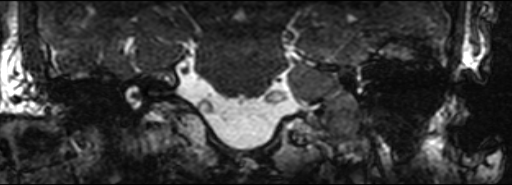
Routine MRI of the internal auditory meatuses and cerebellopontine angles, coronal plane, 1.5 T, female patient. The patient's left is on the viewer's right. The slices are somewhat oblique; heights and depths follow the stack. The slices were reformatted from a 3D acquisition.
Thin-slice T2-weighted, slice 19 of 38 (counted from the front, 0.8 mm apart).
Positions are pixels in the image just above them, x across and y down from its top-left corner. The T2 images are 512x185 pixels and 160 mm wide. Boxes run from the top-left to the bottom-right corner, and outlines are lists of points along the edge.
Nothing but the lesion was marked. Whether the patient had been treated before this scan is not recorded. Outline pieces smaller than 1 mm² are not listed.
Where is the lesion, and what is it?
On the patient's left side there is an acoustic neuroma (vestibular schwannoma): outline [286, 80], [286, 84], [288, 84], [290, 91], [300, 96], [305, 102], [314, 102], [321, 96], [340, 93], [344, 90], [343, 81], [334, 79], [325, 72], [319, 72], [310, 65], [295, 66], [295, 68], [289, 72], [289, 77]. It measures 18 x 12 mm on this slice (longest diameter and the width at right angles to it). It is darker than the cerebrospinal fluid.
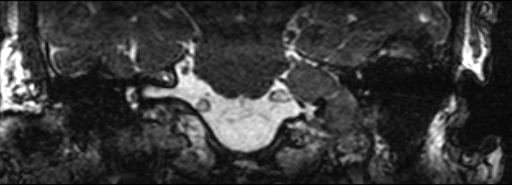
Slice 20 of 38.
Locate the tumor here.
The tumor on this image: outline [286, 80], [286, 84], [290, 91], [300, 96], [305, 102], [315, 102], [322, 96], [339, 93], [343, 90], [341, 81], [332, 79], [330, 76], [326, 75], [325, 72], [316, 70], [311, 63], [295, 66], [295, 68], [289, 72], [289, 77]. It measures 18 x 12 mm on this slice (longest diameter and the width at right angles to it). Its signal is lower than that of CSF on this sequence.
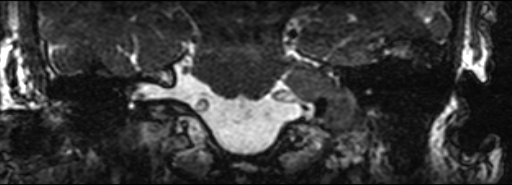
Slice 21 of 38.
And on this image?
The tumor on this image: outline [286, 81], [290, 91], [299, 95], [305, 102], [315, 102], [322, 96], [338, 93], [341, 90], [337, 80], [329, 78], [329, 76], [320, 72], [313, 63], [309, 62], [295, 66], [295, 68], [289, 72], [289, 78]. It measures 17 x 12 mm on this slice (longest diameter and the width at right angles to it). It is darker than the cerebrospinal fluid.
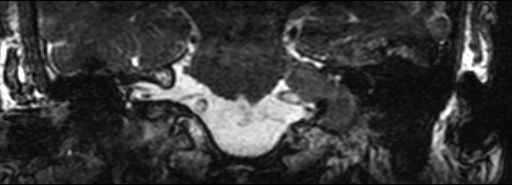
Slice 22 of 38.
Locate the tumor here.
The tumor on this image: outline [286, 81], [290, 91], [299, 94], [305, 102], [315, 102], [323, 96], [337, 93], [340, 90], [336, 80], [332, 80], [322, 74], [316, 68], [314, 62], [304, 62], [304, 64], [296, 66], [289, 72], [289, 78]. It measures 17 x 13 mm on this slice (longest diameter and the width at right angles to it). It is darker than the cerebrospinal fluid.
These levels pass through the middle part of a left acoustic neuroma (vestibular schwannoma) that spans 16 mm from front to back.